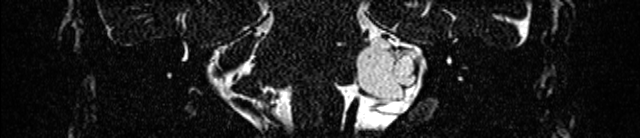
Coronal 1.5 T MRI through the temporal bones and posterior fossa of a male patient; standard radiological display. These are multiplanar reformats.
Slice 54 of 100, thin-slice T2-weighted (0.4 mm spacing, numbered from anterior to posterior).
Findings:
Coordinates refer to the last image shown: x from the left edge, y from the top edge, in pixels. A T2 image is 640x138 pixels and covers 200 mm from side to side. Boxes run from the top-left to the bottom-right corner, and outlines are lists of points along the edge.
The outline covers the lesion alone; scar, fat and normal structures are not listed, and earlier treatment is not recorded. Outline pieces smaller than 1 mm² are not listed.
On the patient's left side there is an acoustic neuroma (vestibular schwannoma): outline (x=373, y=39), (x=356, y=57), (x=357, y=82), (x=365, y=93), (x=380, y=99), (x=381, y=102), (x=399, y=102), (x=404, y=99), (x=406, y=90), (x=414, y=87), (x=418, y=79), (x=422, y=54), (x=412, y=47), (x=394, y=46), (x=388, y=39). On this slice it is 22 mm along its longest axis and 21 mm across.
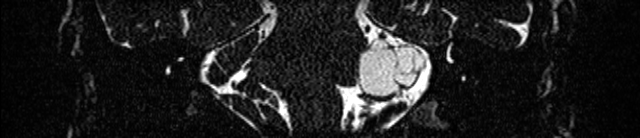
Slice 57 of 100.
The tumor on this image: outline (x=360, y=53), (x=357, y=67), (x=358, y=82), (x=365, y=93), (x=390, y=96), (x=400, y=95), (x=403, y=90), (x=417, y=89), (x=415, y=85), (x=426, y=66), (x=426, y=54), (x=422, y=53), (x=419, y=47), (x=393, y=46), (x=386, y=39), (x=374, y=39), (x=371, y=47). On this slice it is 23 mm along its longest axis and 20 mm across.
Impression:
These levels pass through the middle part of the tumor, which measures 29 mm from front to back in all.